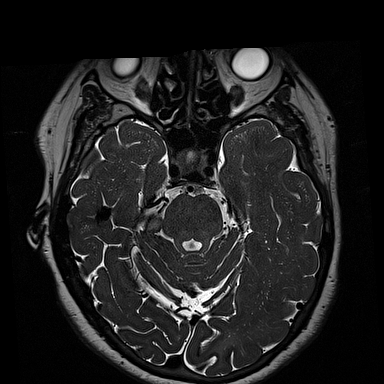
Routine clinical MRI of the inner ear region (axial, 3 T), woman; right side of the patient on the left.
Slice 53 of 60, high-resolution T2-weighted (SPACE) (0.5 mm spacing, numbered from below).
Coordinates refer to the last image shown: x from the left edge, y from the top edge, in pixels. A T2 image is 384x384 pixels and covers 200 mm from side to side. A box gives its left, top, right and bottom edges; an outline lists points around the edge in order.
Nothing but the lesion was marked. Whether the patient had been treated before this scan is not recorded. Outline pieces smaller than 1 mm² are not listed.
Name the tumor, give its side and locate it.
Right vestibular schwannoma (acoustic neuroma): outline (150, 215), (150, 217), (148, 217), (148, 220), (146, 223), (146, 231), (148, 233), (156, 233), (161, 228), (162, 220), (155, 217), (154, 215). On this slice it is 10 mm along its longest axis and 9.4 mm across. Its signal is lower than that of CSF on this sequence.
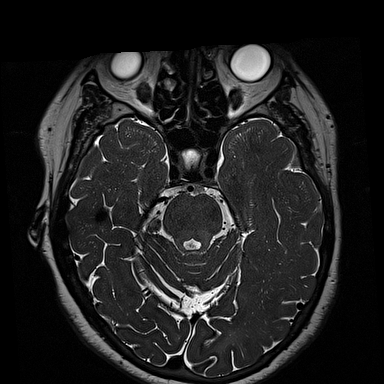
Slice 55 of 60, 1 mm higher.
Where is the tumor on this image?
The tumor on this image: outline (161, 219), (156, 219), (156, 220), (153, 220), (152, 222), (150, 222), (149, 232), (159, 231), (159, 228), (161, 225). On this slice it is 9.1 mm along its longest axis and 6.5 mm across. It is darker than the cerebrospinal fluid.
These levels pass through the upper part of a right vestibular schwannoma (acoustic neuroma) that spans 18 mm from bottom to top.